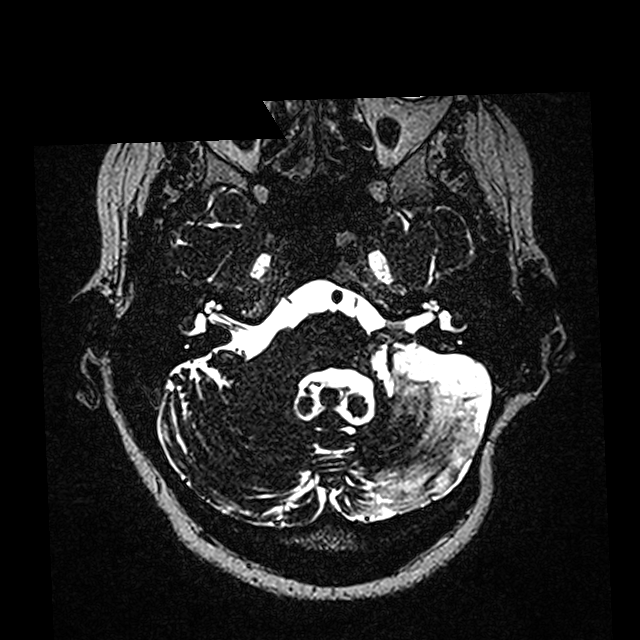
Axial MRI of the internal auditory canals at 1.5 T in a woman, from routine clinical care. The patient's right is on the left of the image.
Slice 57 of 80, T2-weighted 3D SPACE (0.6 mm spacing, numbered from below).
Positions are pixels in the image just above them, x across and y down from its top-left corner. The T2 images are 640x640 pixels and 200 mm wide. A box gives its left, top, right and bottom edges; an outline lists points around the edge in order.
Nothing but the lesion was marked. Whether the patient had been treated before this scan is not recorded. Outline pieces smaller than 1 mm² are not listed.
On the patient's left side there is an acoustic neuroma (vestibular schwannoma): box {"x1": 371, "y1": 322, "x2": 414, "y2": 345}. Longest in-plane diameter 14 mm, perpendicular width 7.3 mm. Compared with the bright fluid it appears gray.
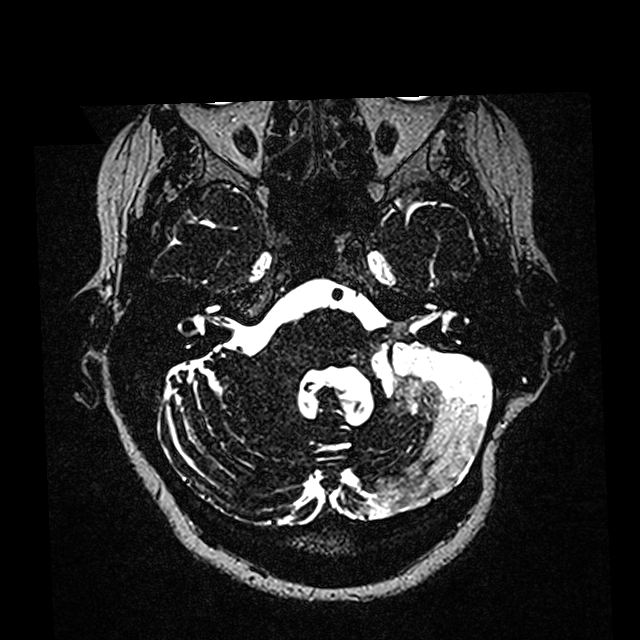
1.2 mm higher: slice 59/80.
Schwannoma, box {"x1": 370, "y1": 322, "x2": 416, "y2": 343}. Longest in-plane diameter 14 mm, perpendicular width 7.9 mm.
These levels pass through the middle part of a left acoustic neuroma (vestibular schwannoma) that spans 22 mm from bottom to top.